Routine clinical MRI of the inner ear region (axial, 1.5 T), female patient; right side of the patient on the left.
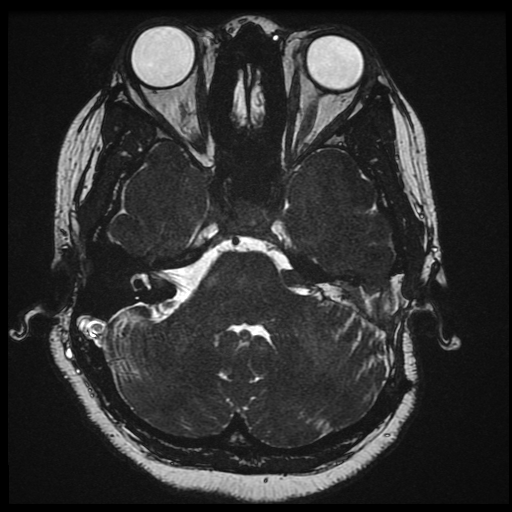
Slice 42 of 64, FIESTA (0.5 mm spacing, numbered from below).
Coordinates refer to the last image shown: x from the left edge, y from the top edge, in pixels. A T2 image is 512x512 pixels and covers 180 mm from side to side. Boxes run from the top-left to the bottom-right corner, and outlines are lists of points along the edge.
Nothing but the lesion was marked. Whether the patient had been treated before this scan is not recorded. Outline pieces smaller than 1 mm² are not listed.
Vestibular schwannoma (acoustic neuroma) on the left, outline (280 273), (280 279), (282 280), (282 283), (287 286), (290 286), (290 287), (298 286), (300 288), (311 288), (313 286), (313 283), (307 281), (302 275), (300 275), (298 273), (298 271), (283 270). Longest in-plane diameter 12 mm, perpendicular width 6.3 mm. Compared with the bright fluid it appears gray.
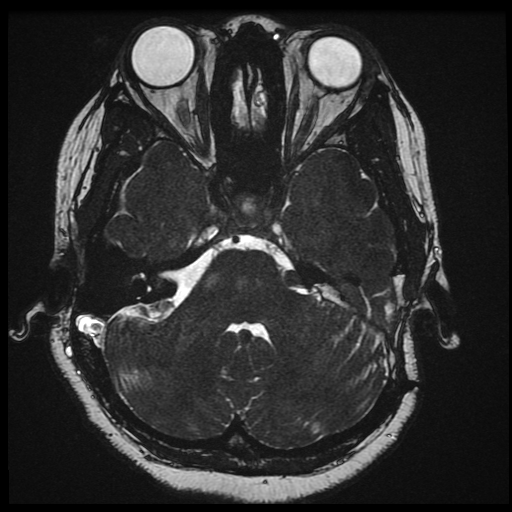
Slice 44 of 64, 1 mm higher.
Schwannoma, outline (285 271), (286 285), (287 286), (289 286), (289 287), (304 286), (304 278), (300 274), (298 274), (295 271). Longest in-plane diameter 8.4 mm, perpendicular width 6.1 mm.
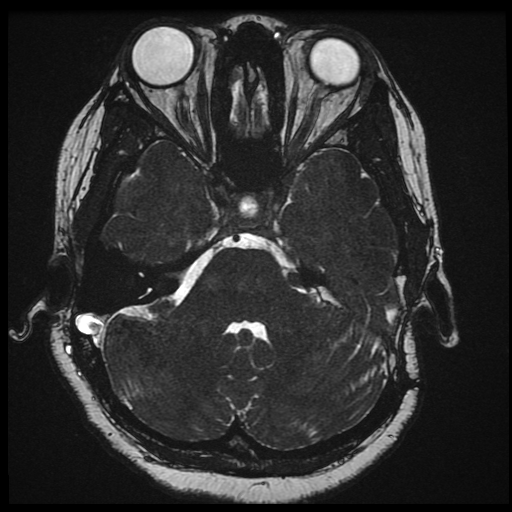
Slice 46 of 64, 1 mm higher.
Schwannoma, box {"x1": 287, "y1": 272, "x2": 304, "y2": 288}. Longest in-plane diameter 7.9 mm, perpendicular width 5.4 mm.
These levels pass through the upper part of a left vestibular schwannoma (acoustic neuroma) that spans 15 mm from bottom to top.